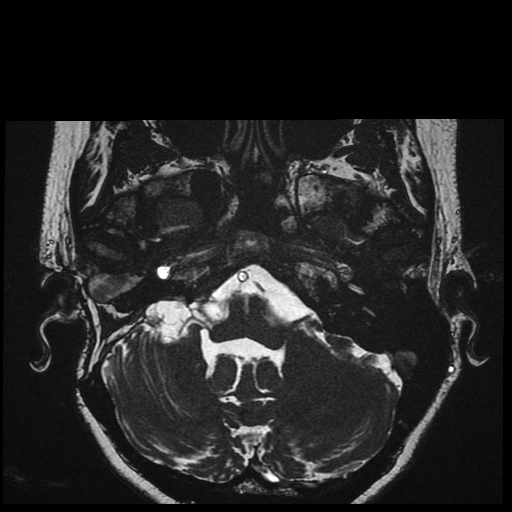
Axial MRI of the internal auditory canals at 1.5 T in a female patient, from routine clinical care. The patient's right is on the left of the image.
Heavily T2-weighted 3D FIESTA, slice 22 of 68 (counted upward, 0.5 mm apart).
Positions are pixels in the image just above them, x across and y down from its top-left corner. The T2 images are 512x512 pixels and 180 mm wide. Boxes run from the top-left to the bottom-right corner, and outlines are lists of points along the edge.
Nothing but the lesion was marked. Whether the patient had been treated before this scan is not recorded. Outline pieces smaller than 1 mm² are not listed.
There is a right-sided vestibular schwannoma (acoustic neuroma), box (x1=195 y1=292 x2=211 y2=304). On this slice it is 6.4 mm along its longest axis and 3.3 mm across.
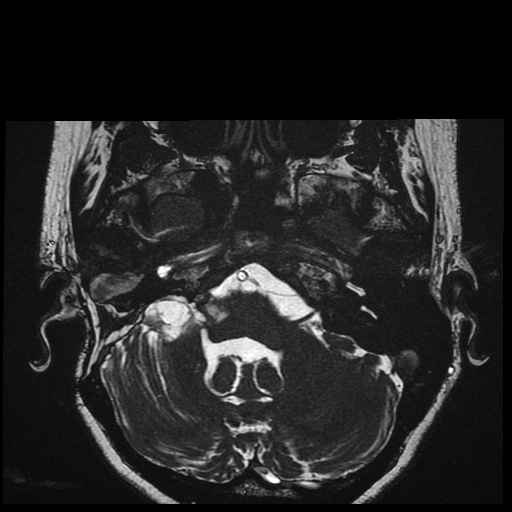
Slice 24 of 68, 1 mm higher.
Schwannoma, box (x1=193 y1=291 x2=212 y2=305). On this slice it is 7 mm along its longest axis and 4.5 mm across.
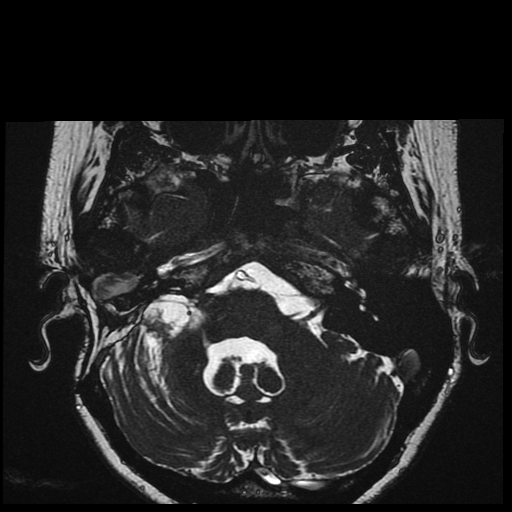
Slice 26 of 68, 1 mm higher.
Schwannoma, box (x1=194 y1=289 x2=216 y2=303). On this slice it is 7.9 mm along its longest axis and 4.8 mm across.
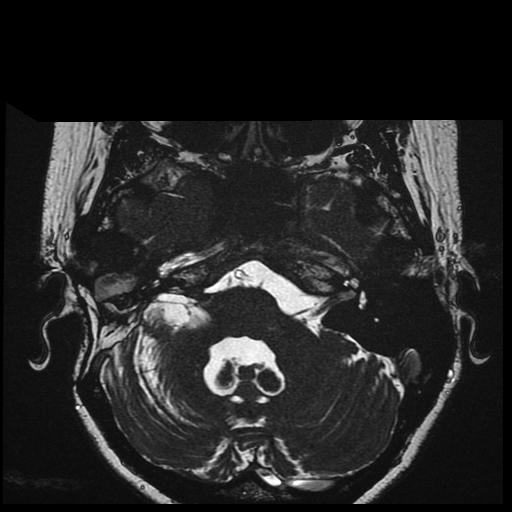
Slice 28 of 68, 1 mm higher.
Schwannoma, box (x1=185 y1=289 x2=212 y2=302). On this slice it is 9.5 mm along its longest axis and 4.5 mm across.
These levels pass through the middle part of the tumor, which is 10 mm tall in all.